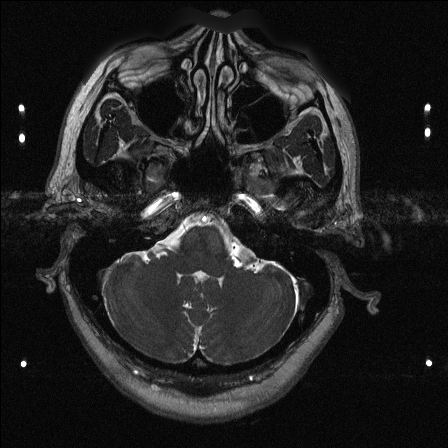
MRI through the posterior fossa, axial plane, 1.5 T. 45-year-old woman; planning study for stereotactic radiosurgery. Anterior is up and the patient's left is on the viewer's right.
CISS image, slice 14/80 from the bottom; slice spacing 1.5 mm.
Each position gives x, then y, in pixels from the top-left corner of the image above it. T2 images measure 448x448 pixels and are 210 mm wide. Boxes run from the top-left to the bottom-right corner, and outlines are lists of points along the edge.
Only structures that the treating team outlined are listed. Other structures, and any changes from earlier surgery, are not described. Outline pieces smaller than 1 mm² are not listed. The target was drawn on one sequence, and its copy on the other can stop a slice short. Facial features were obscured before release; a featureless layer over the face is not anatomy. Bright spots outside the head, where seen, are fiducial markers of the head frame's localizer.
Vestibular schwannoma on the left, box {"x1": 240, "y1": 249, "x2": 250, "y2": 262}. Longest in-plane diameter 6.2 mm, perpendicular width 4.9 mm.
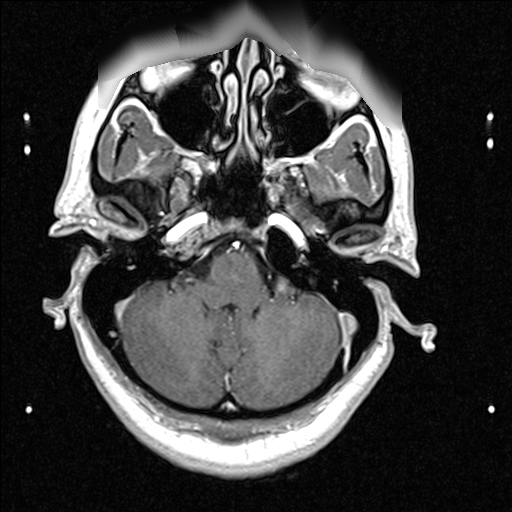
Nearly the same level, post-gadolinium T1-weighted, slice 29/120.
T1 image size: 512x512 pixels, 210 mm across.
Tumor: box {"x1": 278, "y1": 282, "x2": 285, "y2": 291}. Longest in-plane diameter 4.1 mm, perpendicular width 3.5 mm. It enhances and is brighter than brain. The tumor's outline begins on this slice and continues upward.
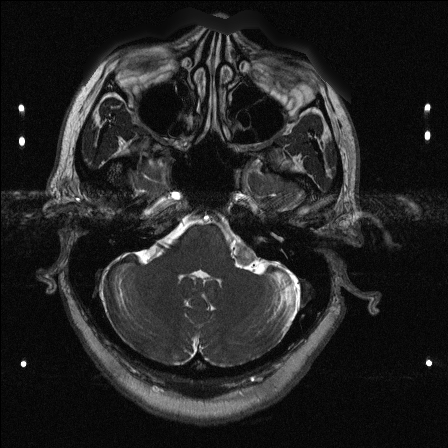
CISS, one slice higher (15/80).
Tumor: outline (253 261), (245 266), (242 265), (239 263), (236 254), (237 249), (240 244), (244 243), (253 250), (255 257). Longest in-plane diameter 11 mm, perpendicular width 8.6 mm. It is darker than the cerebrospinal fluid.
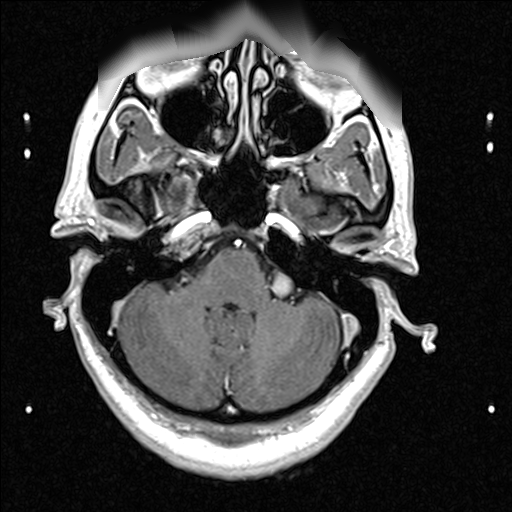
Nearly the same level, post-gadolinium T1-weighted, slice 30/120.
Tumor: outline (279 296), (274 291), (273 286), (278 276), (281 274), (291 281), (291 287), (287 294). Longest in-plane diameter 9.3 mm, perpendicular width 7.5 mm. Enhancement is strong and mostly uniform.
These levels pass through the lower part of the tumor, which is 14 mm tall in all.